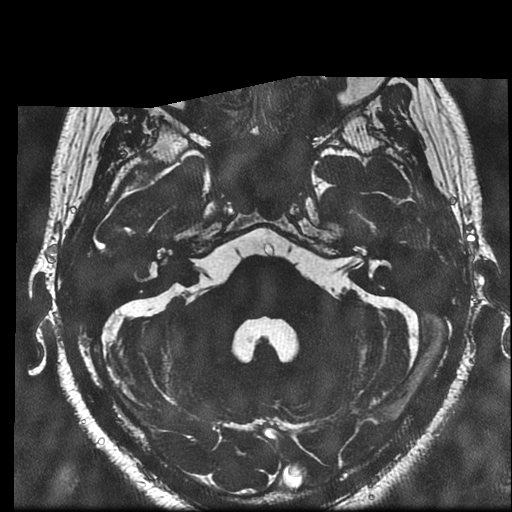
Axial MRI of the internal auditory canals at 1.5 T in a man, from routine clinical care. The patient's right is on the left of the image. The plane is angled, so extents across slices are measured along the stack.
Heavily T2-weighted 3D FIESTA, slice 25 of 56 (counted upward, 0.5 mm apart).
Findings:
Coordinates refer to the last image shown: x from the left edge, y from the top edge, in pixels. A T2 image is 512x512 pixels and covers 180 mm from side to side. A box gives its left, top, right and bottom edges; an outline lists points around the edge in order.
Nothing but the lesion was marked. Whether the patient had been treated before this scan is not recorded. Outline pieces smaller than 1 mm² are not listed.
On the patient's right side there is a vestibular schwannoma: box {"left": 167, "top": 257, "right": 199, "bottom": 287}. On this slice it is 13 mm along its longest axis and 8.8 mm across. It is darker than the cerebrospinal fluid.
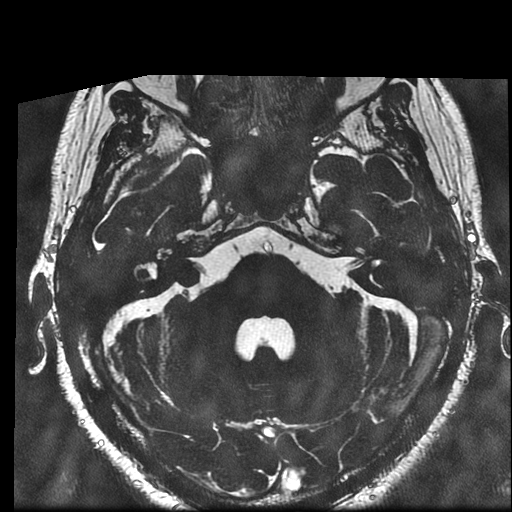
Slice 27 of 56.
Schwannoma, box {"left": 165, "top": 257, "right": 200, "bottom": 288}. On this slice it is 14 mm along its longest axis and 9.1 mm across.
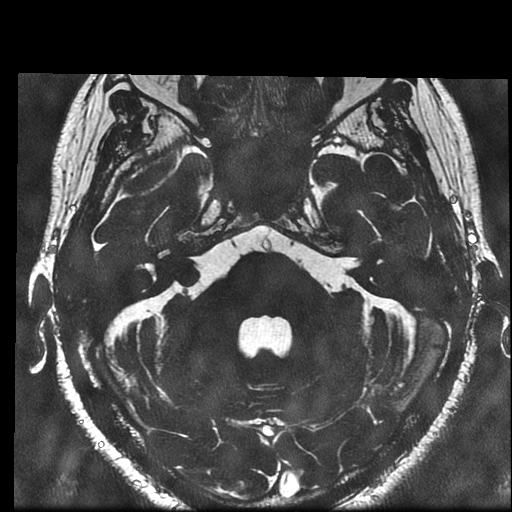
Slice 29 of 56.
Schwannoma, box {"left": 163, "top": 256, "right": 200, "bottom": 287}. On this slice it is 14 mm along its longest axis and 10 mm across.
Summary:
These levels pass through the middle part of a right vestibular schwannoma that spans 8 mm from bottom to top.